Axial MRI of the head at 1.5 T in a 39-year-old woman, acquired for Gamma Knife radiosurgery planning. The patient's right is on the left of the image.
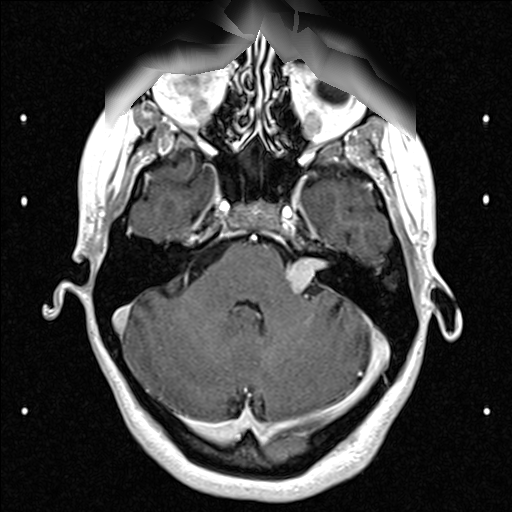
Slice 44 of 120, contrast-enhanced T1-weighted 3D gradient-echo (1.5 mm spacing, numbered from below).
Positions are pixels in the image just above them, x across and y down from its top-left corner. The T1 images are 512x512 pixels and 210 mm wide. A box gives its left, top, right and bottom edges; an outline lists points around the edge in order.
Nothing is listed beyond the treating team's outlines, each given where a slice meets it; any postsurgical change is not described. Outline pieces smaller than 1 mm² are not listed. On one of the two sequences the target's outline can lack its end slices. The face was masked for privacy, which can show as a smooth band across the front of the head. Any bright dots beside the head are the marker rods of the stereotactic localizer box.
On the patient's left side there is a vestibular schwannoma: outline (325, 263), (326, 267), (315, 271), (310, 282), (303, 291), (298, 293), (295, 292), (289, 281), (288, 274), (292, 265), (295, 262), (304, 258), (319, 259). On this slice it is 18 mm along its longest axis and 11 mm across. It enhances strongly and fairly evenly.
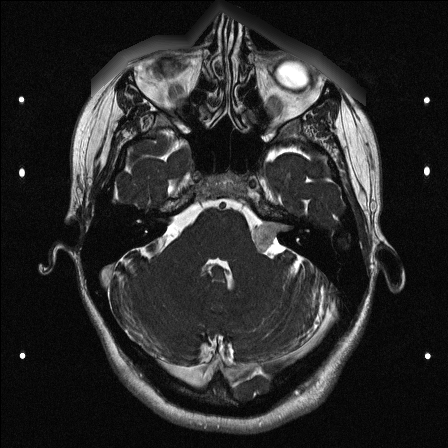
The matching CISS slice (35 of 80).
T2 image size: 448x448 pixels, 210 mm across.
The tumor on this image: outline (285, 226), (286, 230), (277, 233), (270, 248), (263, 253), (259, 253), (253, 242), (253, 236), (256, 228), (260, 225), (266, 222), (280, 223). On this slice it is 18 mm along its longest axis and 11 mm across. Compared with the bright fluid it appears gray.
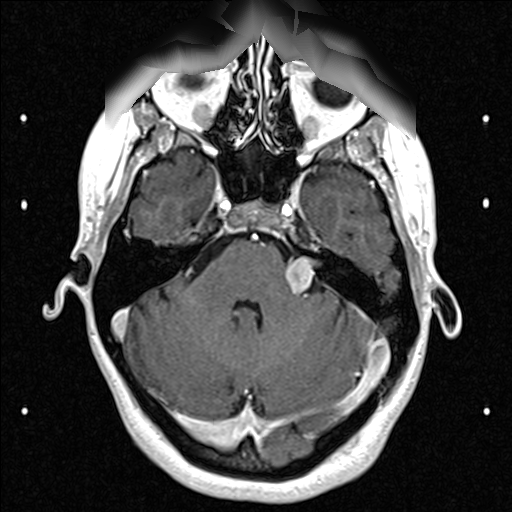
Slice 45 of 120, contrast-enhanced T1-weighted 3D gradient-echo.
The tumor on this image: outline (304, 257), (309, 259), (314, 270), (311, 283), (308, 288), (302, 292), (295, 293), (293, 292), (289, 285), (287, 277), (287, 270), (296, 258). On this slice it is 15 mm along its longest axis and 11 mm across. It enhances strongly and fairly evenly.
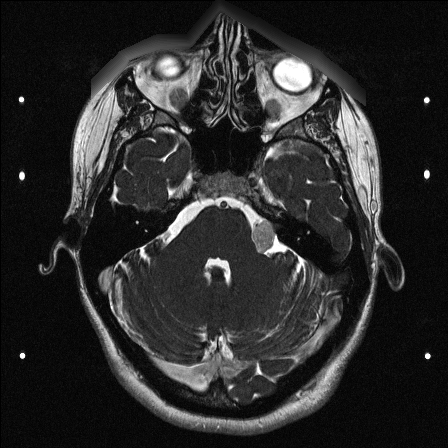
The matching CISS slice (36 of 80).
The tumor on this image: outline (266, 220), (270, 222), (272, 225), (274, 233), (274, 243), (271, 248), (264, 253), (260, 253), (257, 251), (252, 239), (252, 232), (260, 222). On this slice it is 16 mm along its longest axis and 11 mm across.
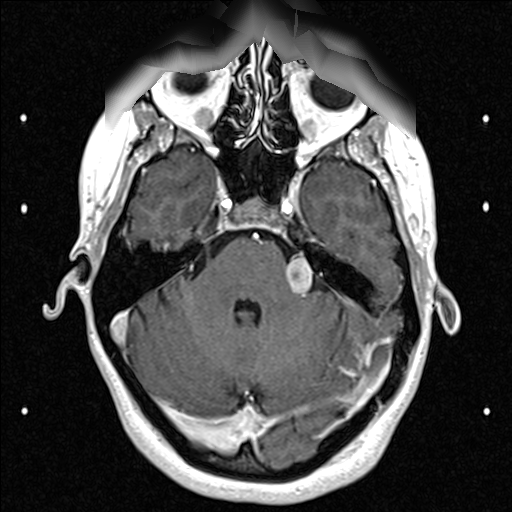
Slice 46 of 120, contrast-enhanced T1-weighted 3D gradient-echo.
The tumor on this image: outline (303, 258), (307, 260), (312, 273), (312, 283), (309, 289), (306, 291), (302, 293), (297, 293), (292, 289), (288, 280), (286, 274), (287, 267), (290, 263), (294, 260). On this slice it is 15 mm along its longest axis and 11 mm across. It is bright after contrast.
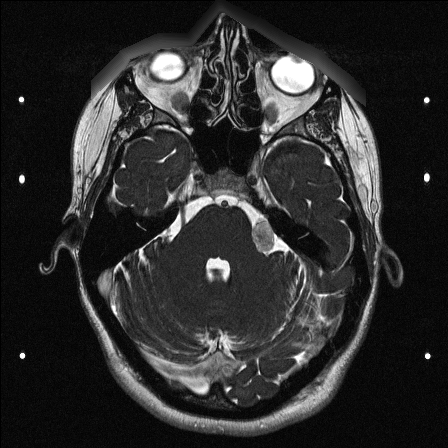
The matching CISS slice (37 of 80).
The tumor on this image: outline (255, 226), (264, 222), (267, 222), (270, 224), (274, 235), (274, 244), (272, 249), (267, 252), (261, 252), (256, 247), (251, 236), (252, 230). On this slice it is 15 mm along its longest axis and 11 mm across.
Left vestibular schwannoma, 18 x 11 mm at its widest on T2, 15 mm craniocaudally; volume 1.3 cm³.